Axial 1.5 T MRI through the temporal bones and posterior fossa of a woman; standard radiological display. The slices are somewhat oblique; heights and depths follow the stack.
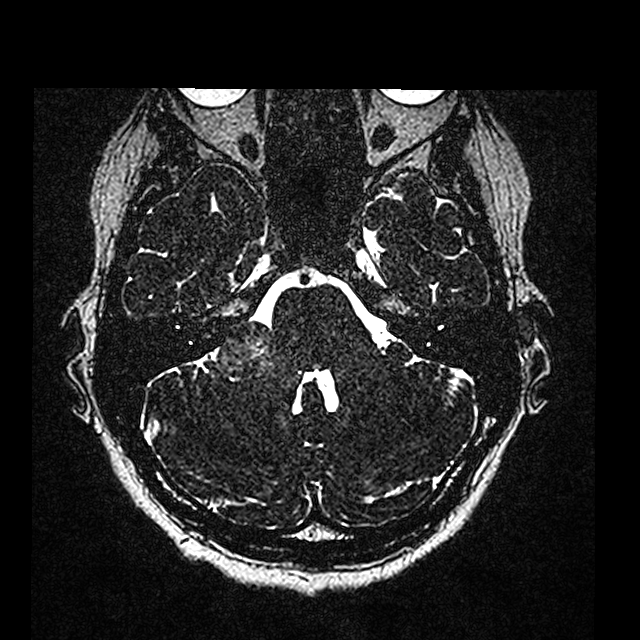
High-resolution T2-weighted (SPACE) image, slice 43/72 from the bottom; slice spacing 0.6 mm.
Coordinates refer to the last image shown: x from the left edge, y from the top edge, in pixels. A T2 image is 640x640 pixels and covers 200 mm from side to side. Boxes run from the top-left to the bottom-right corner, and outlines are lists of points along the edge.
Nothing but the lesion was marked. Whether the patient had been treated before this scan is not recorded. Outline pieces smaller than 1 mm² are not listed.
Vestibular schwannoma (acoustic neuroma) on the right, box left=219, top=322, right=281, bottom=377. On this slice it is 20 mm along its longest axis and 17 mm across. Its signal is lower than that of CSF on this sequence.
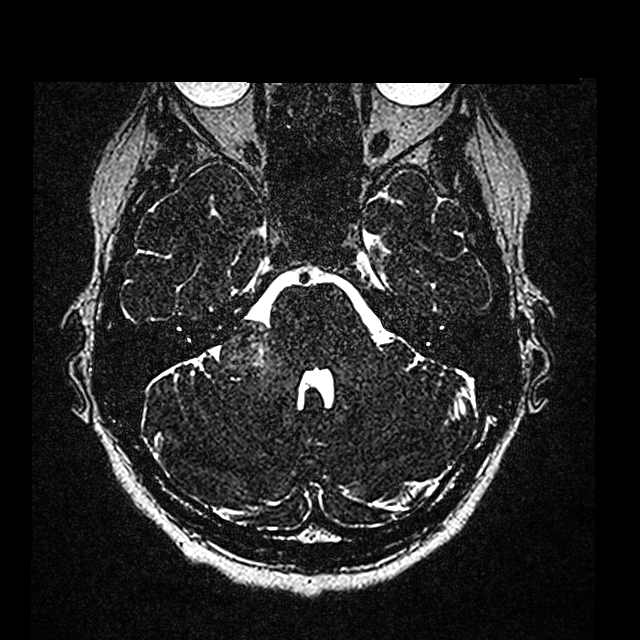
Slice 45 of 72.
Tumor: box left=220, top=320, right=281, bottom=384. On this slice it is 20 mm along its longest axis and 19 mm across.
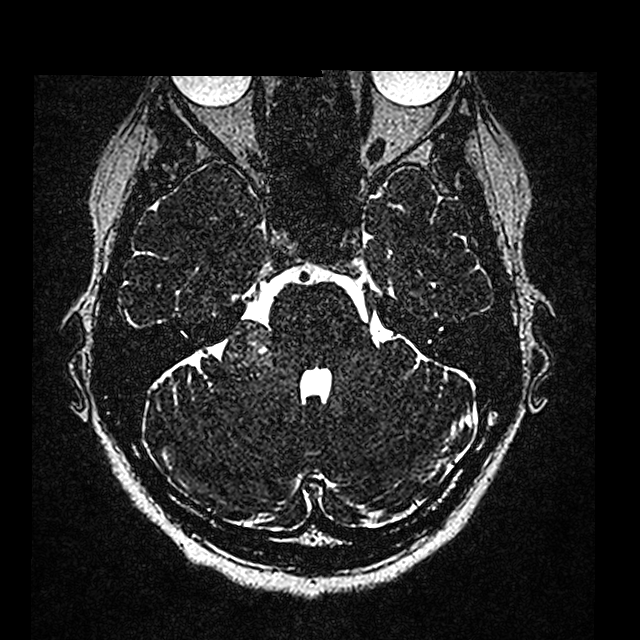
Slice 47 of 72.
Tumor: box left=223, top=320, right=277, bottom=379. On this slice it is 19 mm along its longest axis and 17 mm across.
These levels pass through the middle part of the tumor, which is 17 mm tall in all.